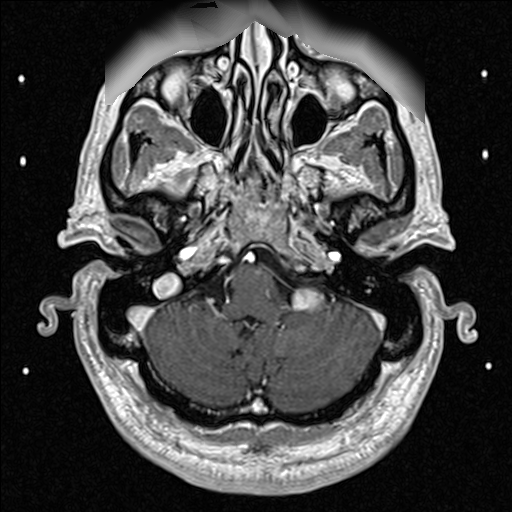
Axial MRI of the head at 1.5 T in a 60-year-old man, acquired for Gamma Knife radiosurgery planning. The patient's right is on the left of the image.
Contrast-enhanced T1-weighted, slice 26 of 120 (counted upward, 1.5 mm apart).
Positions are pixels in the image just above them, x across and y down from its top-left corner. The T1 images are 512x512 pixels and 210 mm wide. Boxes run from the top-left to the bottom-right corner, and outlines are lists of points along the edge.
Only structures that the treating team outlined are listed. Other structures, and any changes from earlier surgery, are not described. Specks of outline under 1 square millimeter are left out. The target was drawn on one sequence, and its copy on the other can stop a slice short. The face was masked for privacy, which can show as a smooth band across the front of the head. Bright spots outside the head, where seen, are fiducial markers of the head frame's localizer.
Left acoustic neuroma (vestibular schwannoma): outline (321,298), (319,303), (312,310), (294,310), (293,308), (294,296), (297,290), (311,290), (318,293). It measures 12 x 9.9 mm on this slice (longest diameter and the width at right angles to it). The lesion enhances fairly homogeneously.
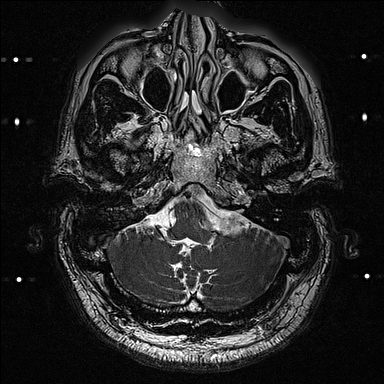
High-resolution T2-weighted image at about the same level (slice 13 of 40).
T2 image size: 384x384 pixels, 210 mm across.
The tumor on this image: outline (241,224), (240,230), (235,235), (220,234), (219,232), (220,223), (223,218), (233,218), (239,220). It measures 13 x 11 mm on this slice (longest diameter and the width at right angles to it).
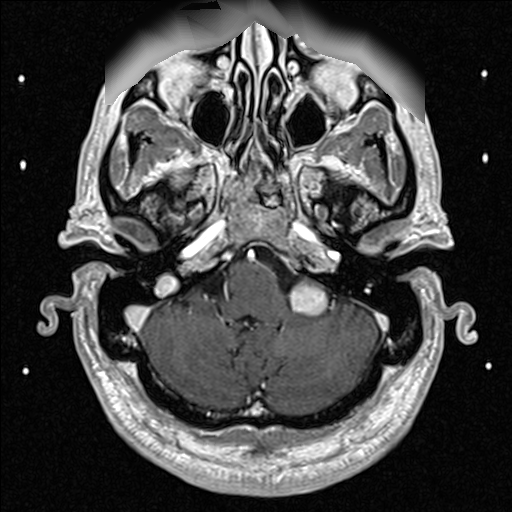
Contrast-enhanced T1-weighted, one slice higher (27/120).
The tumor on this image: outline (325,293), (327,299), (326,307), (318,315), (307,315), (294,312), (292,310), (290,295), (295,287), (302,282), (312,285). It measures 16 x 13 mm on this slice (longest diameter and the width at right angles to it).
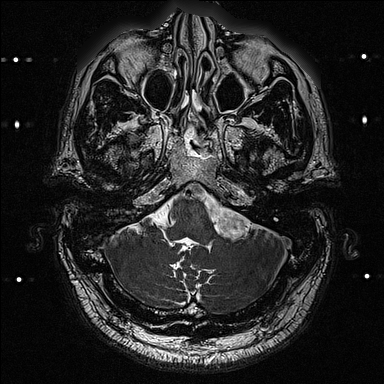
High-resolution T2-weighted image at about the same level (slice 14 of 40).
The tumor on this image: outline (245,231), (239,238), (230,238), (220,235), (217,228), (217,224), (220,217), (226,213), (233,214), (244,220), (246,225). It measures 16 x 13 mm on this slice (longest diameter and the width at right angles to it).
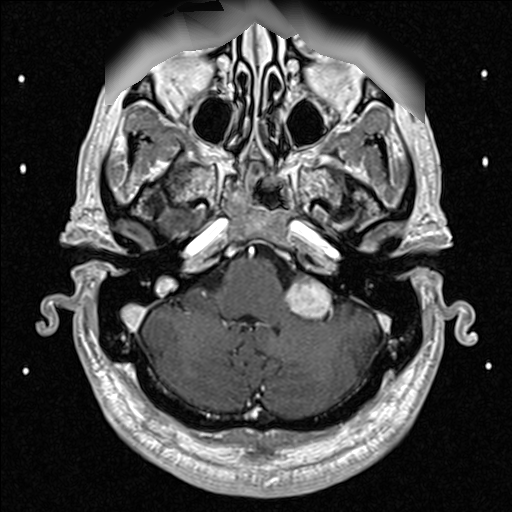
Contrast-enhanced T1-weighted, one slice higher (28/120).
The tumor on this image: outline (295,283), (304,278), (314,280), (326,288), (331,295), (331,303), (327,312), (322,318), (306,318), (291,310), (288,303), (284,300), (287,293). It measures 19 x 17 mm on this slice (longest diameter and the width at right angles to it). It is bright after contrast.
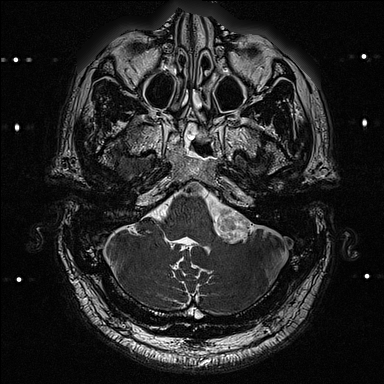
High-resolution T2-weighted image at about the same level (slice 15 of 40).
The tumor on this image: outline (248,223), (248,230), (246,236), (239,241), (229,240), (217,233), (213,226), (220,213), (227,209), (234,210), (241,214). It measures 20 x 18 mm on this slice (longest diameter and the width at right angles to it).
These levels pass through the lower part of a left acoustic neuroma (vestibular schwannoma) that spans 27 mm from bottom to top.